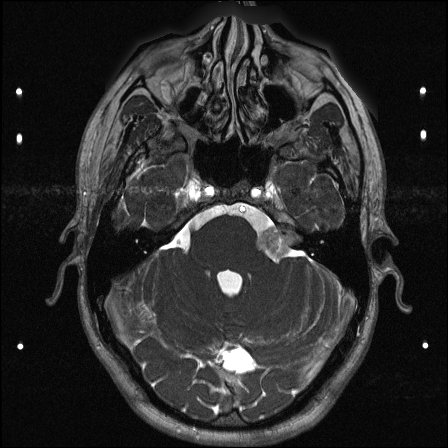
Stereotactic planning MRI (1.5 T), axial, 36-year-old man. Standard radiological display.
Thin-slice T2-weighted CISS image, slice 13/80 from the bottom; slice spacing 1.5 mm.
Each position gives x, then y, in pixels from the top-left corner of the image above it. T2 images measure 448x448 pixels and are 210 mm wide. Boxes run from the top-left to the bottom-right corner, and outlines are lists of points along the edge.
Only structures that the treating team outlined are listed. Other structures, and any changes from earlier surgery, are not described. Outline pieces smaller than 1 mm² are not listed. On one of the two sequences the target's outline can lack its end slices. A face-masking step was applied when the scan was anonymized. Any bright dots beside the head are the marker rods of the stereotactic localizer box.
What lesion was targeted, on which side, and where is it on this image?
Acoustic neuroma (vestibular schwannoma) on the left, box [256, 227, 295, 257]. Longest in-plane diameter 18 mm, perpendicular width 15 mm. Its signal is lower than that of CSF on this sequence.
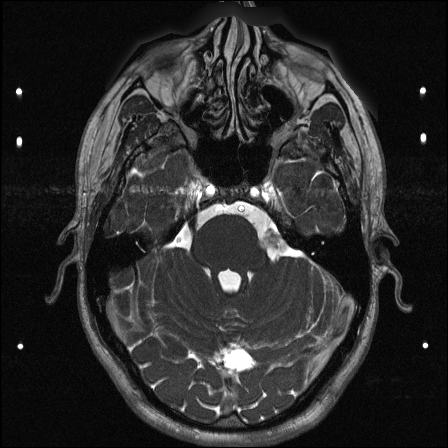
Slice 14 of 80, thin-slice T2-weighted CISS.
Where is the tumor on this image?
Tumor: box [259, 230, 287, 252]. Longest in-plane diameter 14 mm, perpendicular width 11 mm.
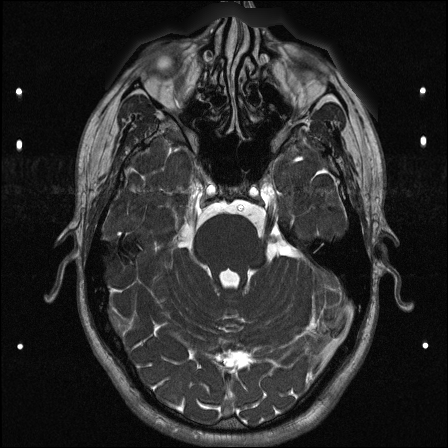
Slice 15 of 80, thin-slice T2-weighted CISS.
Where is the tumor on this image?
Tumor: box [265, 234, 280, 245]. Longest in-plane diameter 7.1 mm, perpendicular width 5.3 mm.
These levels pass through the upper part of the tumor, which is 16 mm tall in all.